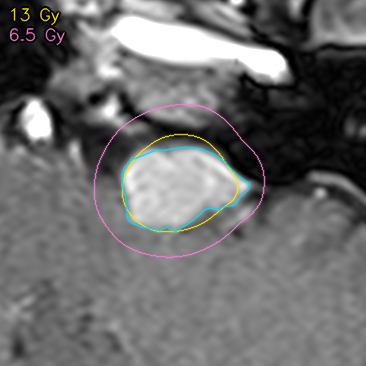
Gamma Knife treatment plan for a 42-year-old woman, shown on enlarged axial MRI (50 mm across). The patient's right is on the left of the image.
Contrast-enhanced T1-weighted 3D gradient-echo, lower part of the target.
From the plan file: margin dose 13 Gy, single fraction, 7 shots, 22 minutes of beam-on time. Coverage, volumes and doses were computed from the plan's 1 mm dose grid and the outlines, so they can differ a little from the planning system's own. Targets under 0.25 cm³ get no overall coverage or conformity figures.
Cyan: the target, a left vestibular schwannoma. Yellow: the 13 Gy prescription isodose line. Pink: the 6.5 Gy line, half the prescription. The prescription line covers about 95% of the target on this slice.
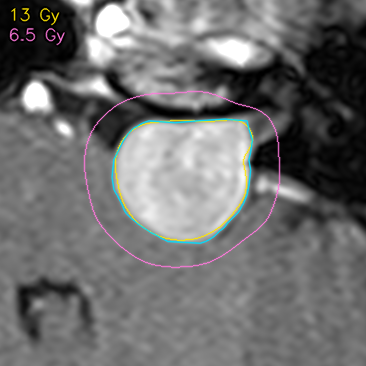
Level of the largest cross-section, contrast-enhanced T1-weighted 3D gradient-echo.
The prescription line covers about 95% of the target on this slice.
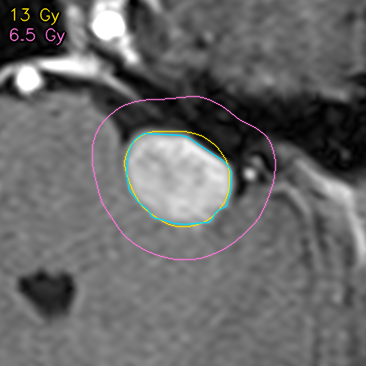
Upper level, contrast-enhanced T1-weighted 3D gradient-echo.
The prescription line covers about 98% of the target on this slice.
The 13 Gy line is the 50% isodose (maximum about 26 Gy). It encloses 2.4 cm³ and covers about 94% of the 2.4 cm³ target, with selectivity near 0.92, a Paddick index near 0.87 and a gradient index near 2.7.